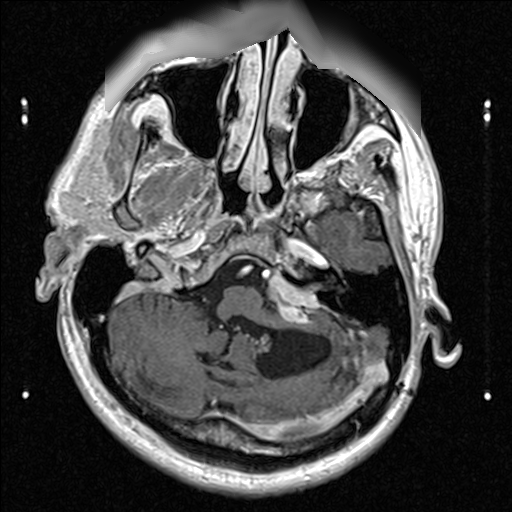
Axial MRI of the head at 1.5 T in a 71-year-old man, acquired for Gamma Knife radiosurgery planning. The patient's right is on the left of the image.
Contrast-enhanced T1-weighted image, slice 27/120 from the bottom; slice spacing 1.5 mm.
FINDINGS:
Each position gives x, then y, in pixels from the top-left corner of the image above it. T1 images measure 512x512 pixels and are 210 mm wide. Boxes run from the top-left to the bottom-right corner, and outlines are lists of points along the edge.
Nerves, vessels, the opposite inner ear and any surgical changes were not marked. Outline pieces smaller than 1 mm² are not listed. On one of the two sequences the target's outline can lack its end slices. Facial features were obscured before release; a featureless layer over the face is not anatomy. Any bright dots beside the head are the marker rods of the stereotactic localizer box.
Left vestibular schwannoma (acoustic neuroma): outline (273, 272), (281, 272), (283, 278), (296, 286), (318, 286), (316, 296), (320, 308), (312, 313), (308, 322), (296, 323), (285, 319), (274, 301), (268, 297), (268, 286). On this slice it is 25 mm along its longest axis and 19 mm across. It enhances and is brighter than brain.
Left cochlea: 2 parts, box [329, 273, 338, 284]; box [324, 274, 329, 280].
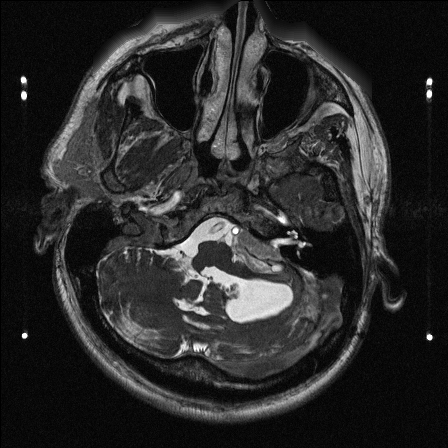
The matching CISS slice (20 of 80).
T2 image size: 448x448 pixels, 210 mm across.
The tumor on this image: outline (272, 272), (264, 274), (252, 270), (242, 255), (237, 250), (237, 240), (243, 229), (249, 229), (251, 234), (262, 240), (281, 240), (280, 247), (282, 259), (277, 263). On this slice it is 24 mm along its longest axis and 20 mm across. Compared with the bright fluid it appears gray.
Left cochlea: box [286, 230, 298, 239].
Summary:
This level passes through the lower part of a left vestibular schwannoma (acoustic neuroma) that spans 27 mm from bottom to top.
The shortest distance from the tumor to the cochlea, over all slices, is 3.3 mm.